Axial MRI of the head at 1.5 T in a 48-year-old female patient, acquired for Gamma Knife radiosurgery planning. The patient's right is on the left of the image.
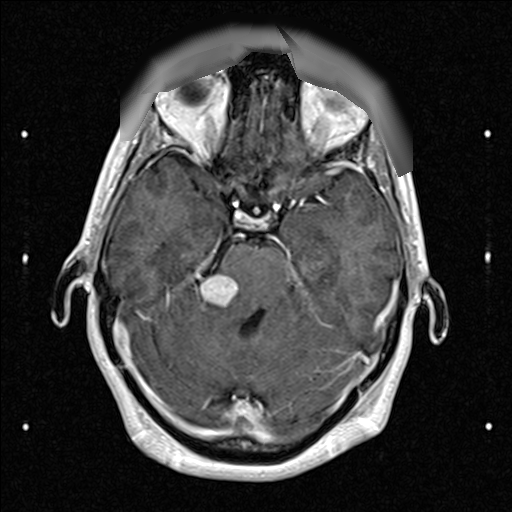
Contrast-enhanced T1-weighted, slice 46 of 120 (counted upward, 1.5 mm apart).
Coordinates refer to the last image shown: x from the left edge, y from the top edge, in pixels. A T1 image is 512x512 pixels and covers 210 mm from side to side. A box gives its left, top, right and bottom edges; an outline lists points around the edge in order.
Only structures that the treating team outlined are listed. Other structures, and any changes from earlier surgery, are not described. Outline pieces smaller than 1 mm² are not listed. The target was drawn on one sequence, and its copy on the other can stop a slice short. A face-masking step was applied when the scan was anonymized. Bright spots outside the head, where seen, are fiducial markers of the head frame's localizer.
Right acoustic neuroma (vestibular schwannoma): box left=199, top=274, right=239, bottom=307. It measures 16 x 14 mm on this slice (longest diameter and the width at right angles to it). Enhancement is strong and mostly uniform.
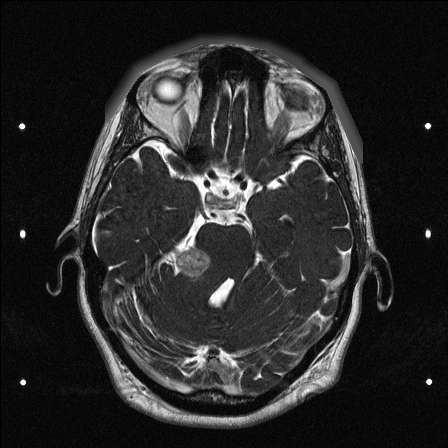
CISS image at about the same level (slice 38 of 80).
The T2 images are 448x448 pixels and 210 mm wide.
Tumor: box left=175, top=249, right=210, bottom=278. It measures 17 x 14 mm on this slice (longest diameter and the width at right angles to it). Compared with the bright fluid it appears gray.
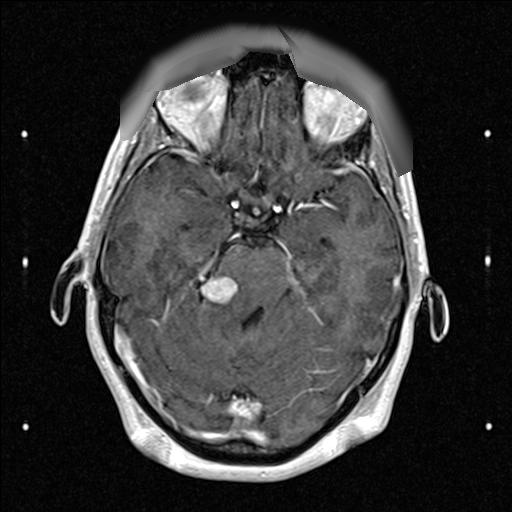
Next slice up, contrast-enhanced T1-weighted (47 of 120).
Tumor: box left=200, top=276, right=238, bottom=304. It measures 16 x 12 mm on this slice (longest diameter and the width at right angles to it).
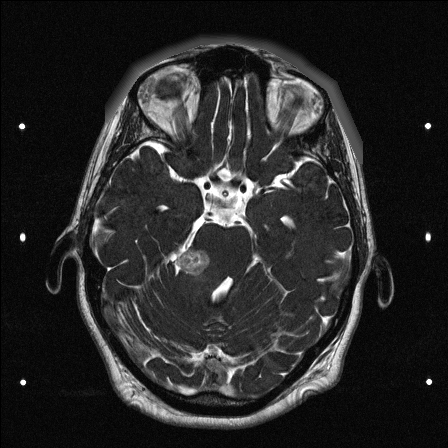
CISS image at about the same level (slice 39 of 80).
Tumor: box left=176, top=250, right=209, bottom=275. It measures 16 x 12 mm on this slice (longest diameter and the width at right angles to it).
These levels pass through the upper part of the tumor, which is 32 mm tall in all.